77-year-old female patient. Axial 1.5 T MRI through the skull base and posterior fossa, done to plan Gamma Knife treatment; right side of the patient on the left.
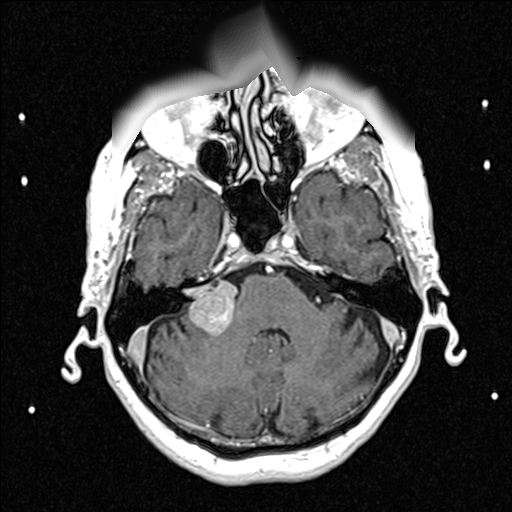
Post-gadolinium T1-weighted, slice 38 of 120 (counted upward, 1.5 mm apart).
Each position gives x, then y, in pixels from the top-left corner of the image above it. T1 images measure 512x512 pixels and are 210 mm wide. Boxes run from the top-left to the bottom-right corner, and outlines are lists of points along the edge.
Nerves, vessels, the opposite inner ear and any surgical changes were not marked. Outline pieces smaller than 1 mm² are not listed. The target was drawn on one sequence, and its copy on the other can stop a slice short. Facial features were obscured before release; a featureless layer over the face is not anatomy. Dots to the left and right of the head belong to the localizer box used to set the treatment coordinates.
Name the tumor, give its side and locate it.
Vestibular schwannoma (acoustic neuroma) on the right, outline [182,291], [208,284], [210,288], [216,288], [220,281], [235,287], [237,290], [234,298], [231,322], [217,336], [212,335], [196,325], [190,316], [191,306], [196,300]. Longest in-plane diameter 24 mm, perpendicular width 22 mm. The lesion enhances fairly homogeneously.
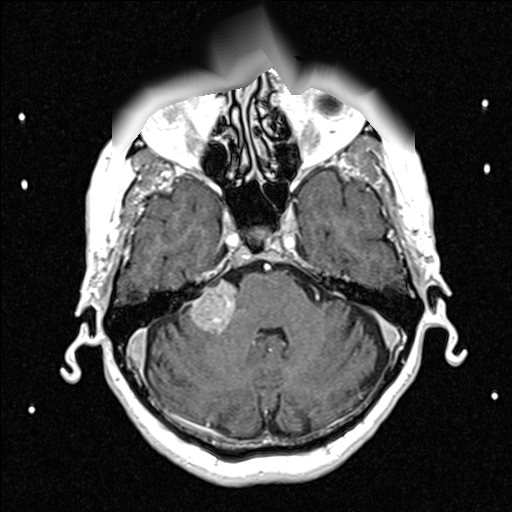
Post-gadolinium T1-weighted, one slice higher (39/120).
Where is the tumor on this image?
The tumor on this image: outline [213,335], [198,327], [192,319], [190,312], [197,300], [204,292], [218,286], [221,280], [236,290], [234,295], [235,309], [225,329], [219,335]. Longest in-plane diameter 23 mm, perpendicular width 18 mm. It enhances strongly and fairly evenly.
These levels pass through the middle part of a right vestibular schwannoma (acoustic neuroma) that spans 18 mm from bottom to top.